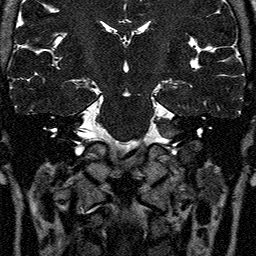
Routine clinical MRI of the inner ear region (coronal, 1 T), woman; right side of the patient on the left.
Slice 16 of 30, T2-weighted (0.7 mm spacing, numbered from anterior to posterior).
Findings:
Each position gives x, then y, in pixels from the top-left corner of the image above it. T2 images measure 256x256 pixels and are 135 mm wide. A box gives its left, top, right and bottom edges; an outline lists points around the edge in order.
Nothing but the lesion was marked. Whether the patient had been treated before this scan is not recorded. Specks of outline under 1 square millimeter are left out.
Acoustic neuroma (vestibular schwannoma) on the left, outline (154,121), (158,127), (160,134), (165,139), (171,138), (177,134), (185,133), (189,130), (188,128), (186,128), (186,126), (173,125), (171,120), (168,120), (166,118), (160,119), (160,121). On this slice it is 19 mm along its longest axis and 11 mm across. It is darker than the cerebrospinal fluid.
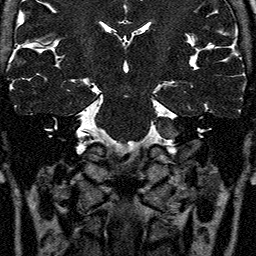
Slice 18 of 30, 1.4 mm further back.
The tumor on this image: box (x1=154 y1=117 x2=184 y2=139). On this slice it is 16 mm along its longest axis and 11 mm across.
Impression:
These levels pass through the middle part of a left acoustic neuroma (vestibular schwannoma) that spans 13 mm from front to back.